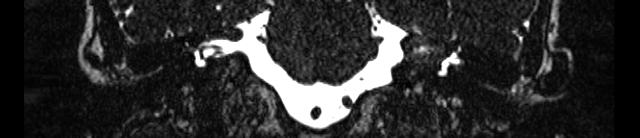
Coronal MRI of the internal auditory canals at 1.5 T in a female patient, from routine clinical care. The patient's right is on the left of the image. The slices were reformatted from a 3D acquisition.
T2-weighted, slice 38 of 69 (counted from the front, 0.4 mm apart).
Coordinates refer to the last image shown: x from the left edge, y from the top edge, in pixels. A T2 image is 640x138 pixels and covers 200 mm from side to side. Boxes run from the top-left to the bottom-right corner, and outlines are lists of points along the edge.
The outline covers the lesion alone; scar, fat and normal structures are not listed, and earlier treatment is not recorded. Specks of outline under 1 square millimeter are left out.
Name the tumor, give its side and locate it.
There is a left-sided vestibular schwannoma, outline (405,43), (405,59), (407,60), (408,65), (435,66), (443,60), (447,53), (445,43), (441,43), (432,38), (412,38). Longest in-plane diameter 14 mm, perpendicular width 10 mm. Its signal is lower than that of CSF on this sequence.
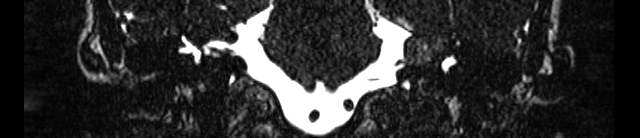
Slice 41 of 69, 1.2 mm further back.
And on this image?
The tumor on this image: outline (405,44), (404,54), (405,62), (407,65), (434,66), (438,65), (439,62), (444,60), (444,50), (447,43), (439,42), (431,38), (411,38), (410,41). Longest in-plane diameter 14 mm, perpendicular width 11 mm.
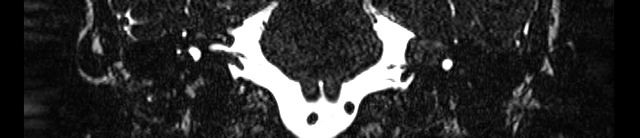
Slice 44 of 69, 1.2 mm further back.
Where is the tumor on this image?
The tumor on this image: outline (405,51), (405,60), (410,62), (411,64), (437,64), (442,59), (444,59), (444,55), (442,54), (441,50), (445,48), (444,43), (431,41), (426,38), (414,38), (410,43), (408,43), (408,47). Longest in-plane diameter 13 mm, perpendicular width 10 mm.
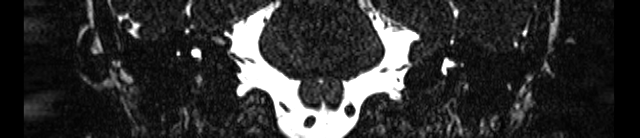
Slice 47 of 69, 1.2 mm further back.
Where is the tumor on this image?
The tumor on this image: outline (408,57), (412,64), (422,64), (431,57), (433,57), (436,50), (439,49), (441,46), (433,41), (416,40), (412,45), (410,45). Longest in-plane diameter 11 mm, perpendicular width 7.7 mm.
The tumor is at its largest in this plane on slice 41: 14 x 11 mm. Over all slices it spans 9.8 mm from front to back, with a volume of 0.58 cm³.